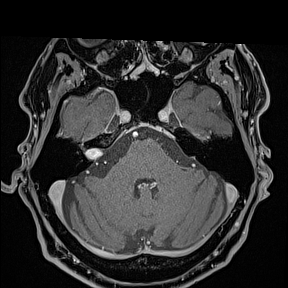
Routine clinical MRI of the inner ear region (axial, 3 T), man; right side of the patient on the left. The slices are somewhat oblique; heights and depths follow the stack.
Post-gadolinium T1-weighted, slice 27 of 44 (counted upward, 1 mm apart).
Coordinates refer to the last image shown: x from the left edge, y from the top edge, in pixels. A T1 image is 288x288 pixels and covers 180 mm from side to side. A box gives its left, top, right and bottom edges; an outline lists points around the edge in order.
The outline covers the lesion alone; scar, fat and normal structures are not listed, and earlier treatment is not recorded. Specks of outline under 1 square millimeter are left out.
On the patient's right side there is a vestibular schwannoma: outline (86,149), (85,156), (93,161), (96,161), (104,154), (103,149), (98,149), (96,147). On this slice it is 12 mm along its longest axis and 9 mm across. It is bright after contrast.
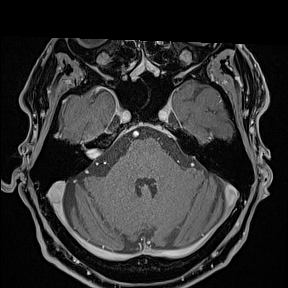
Slice 28 of 44.
Tumor: outline (85,155), (87,158), (97,160), (98,157), (102,156), (103,149), (88,149), (86,151). On this slice it is 12 mm along its longest axis and 8.2 mm across.
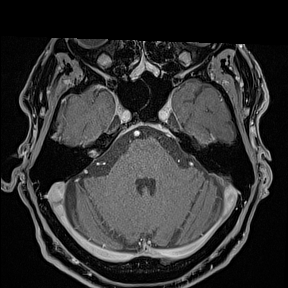
Slice 29 of 44.
Tumor: box (x1=89 y1=150 x2=100 y2=158). On this slice it is 7 mm along its longest axis and 5.4 mm across. This slice clips the upper edge of the tumor.
These levels pass through the upper part of the tumor, which is 9 mm tall in all.